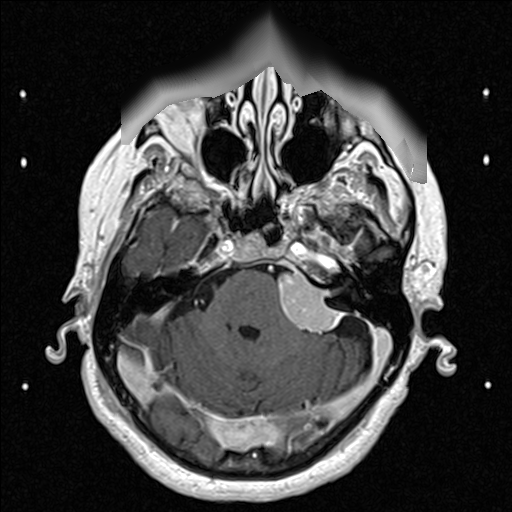
75-year-old woman. Axial 1.5 T MRI through the skull base and posterior fossa, done to plan Gamma Knife treatment; right side of the patient on the left.
Contrast-enhanced T1-weighted 3D gradient-echo, slice 41 of 120 (counted upward, 1.5 mm apart).
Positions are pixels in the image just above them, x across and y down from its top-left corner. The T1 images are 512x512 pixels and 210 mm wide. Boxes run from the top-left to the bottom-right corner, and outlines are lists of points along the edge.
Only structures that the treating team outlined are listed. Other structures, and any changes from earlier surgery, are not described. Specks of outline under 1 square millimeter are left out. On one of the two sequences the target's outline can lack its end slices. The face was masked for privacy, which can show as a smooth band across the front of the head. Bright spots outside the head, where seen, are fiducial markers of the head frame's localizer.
On the patient's left side there is an acoustic neuroma (vestibular schwannoma): outline (335 327), (317 332), (297 327), (287 317), (282 307), (278 287), (279 278), (287 274), (292 277), (294 270), (298 270), (312 286), (328 290), (329 296), (324 297), (325 304), (329 308), (341 313), (342 316). Longest in-plane diameter 31 mm, perpendicular width 20 mm. The lesion enhances fairly homogeneously.
Left cochlea: 2 parts, box {"x1": 345, "y1": 277, "x2": 353, "y2": 285}; box {"x1": 340, "y1": 278, "x2": 344, "y2": 283}.
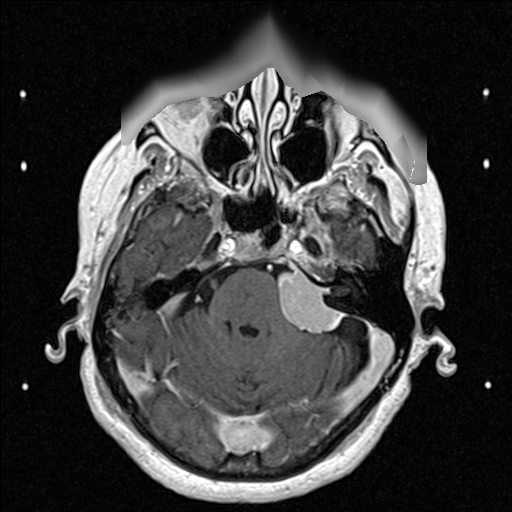
Next slice up, contrast-enhanced T1-weighted 3D gradient-echo (42 of 120).
The tumor on this image: outline (338 326), (330 331), (315 332), (288 320), (281 308), (278 286), (280 276), (285 273), (293 273), (294 270), (300 271), (313 284), (329 288), (329 293), (323 293), (323 301), (329 308), (343 313). Longest in-plane diameter 31 mm, perpendicular width 21 mm.
Left cochlea: box {"x1": 341, "y1": 277, "x2": 353, "y2": 286}.
Left acoustic neuroma (vestibular schwannoma), 31 x 21 mm at its widest on T1, 24 mm craniocaudally; volume 6.4 cm³.
At their closest over all slices, the outlines of the tumor and the cochlea are 5.6 mm apart.